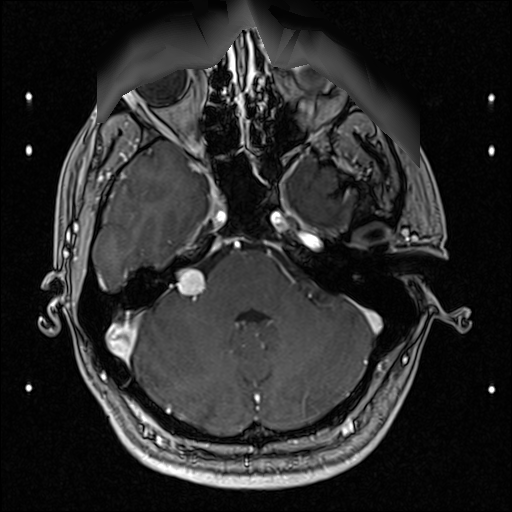
Stereotactic planning MRI (3 T), axial, 40-year-old man. Standard radiological display.
Contrast-enhanced T1-weighted image, slice 33/120 from the bottom; slice spacing 1.5 mm.
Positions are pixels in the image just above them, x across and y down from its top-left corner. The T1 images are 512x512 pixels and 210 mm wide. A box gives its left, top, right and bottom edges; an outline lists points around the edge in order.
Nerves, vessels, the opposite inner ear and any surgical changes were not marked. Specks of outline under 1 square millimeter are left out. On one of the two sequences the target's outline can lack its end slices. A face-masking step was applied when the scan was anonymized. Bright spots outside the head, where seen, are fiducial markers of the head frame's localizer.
There is a right-sided vestibular schwannoma, box {"left": 177, "top": 269, "right": 205, "bottom": 295}. Longest in-plane diameter 13 mm, perpendicular width 12 mm. The lesion enhances fairly homogeneously.
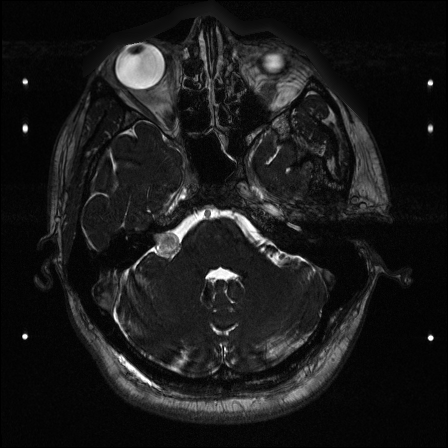
The matching high-resolution T2-weighted (CISS) slice (27 of 80).
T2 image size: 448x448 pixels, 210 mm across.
Schwannoma, box {"left": 154, "top": 232, "right": 179, "bottom": 255}. Longest in-plane diameter 13 mm, perpendicular width 12 mm. It is darker than the cerebrospinal fluid.
This level passes through the middle part of the tumor, which is 14 mm tall in all.